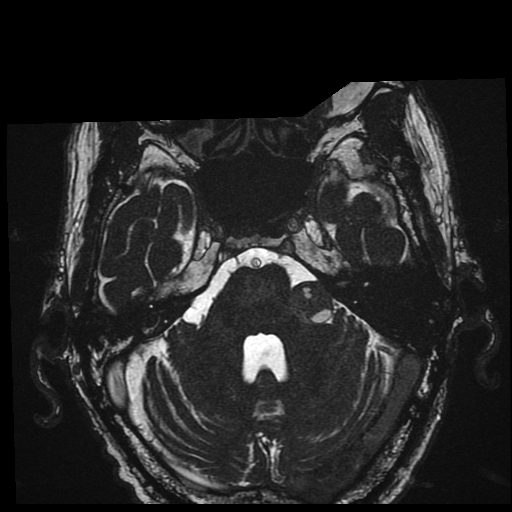
Axial 1.5 T MRI through the temporal bones and posterior fossa of a man; standard radiological display.
FIESTA image, slice 40/64 from the bottom; slice spacing 0.5 mm.
Findings:
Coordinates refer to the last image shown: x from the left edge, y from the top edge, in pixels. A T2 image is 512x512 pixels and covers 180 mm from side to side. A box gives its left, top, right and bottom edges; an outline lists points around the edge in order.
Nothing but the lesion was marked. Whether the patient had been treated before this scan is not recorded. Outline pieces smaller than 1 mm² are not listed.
Left vestibular schwannoma: outline [299,282], [292,288], [288,304], [292,317], [298,323], [311,326], [323,325], [329,319], [333,309], [329,292], [318,282]. Longest in-plane diameter 17 mm, perpendicular width 16 mm. It is darker than the cerebrospinal fluid.
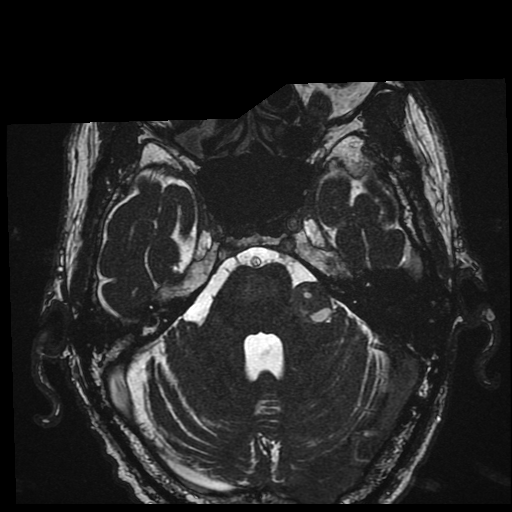
Slice 42 of 64.
Tumor: outline [300,282], [292,292], [291,304], [293,309], [299,317], [307,321], [325,321], [331,315], [332,311], [330,295], [317,282]. Longest in-plane diameter 16 mm, perpendicular width 14 mm. It is darker than the cerebrospinal fluid.
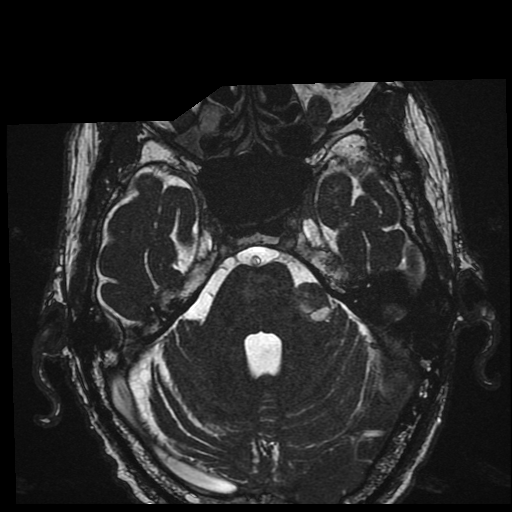
Slice 44 of 64.
Tumor: outline [297,285], [294,291], [294,301], [299,315], [304,319], [315,322], [323,321], [327,318], [331,312], [332,305], [331,299], [323,287], [319,284], [311,282], [303,282], [301,285]. Longest in-plane diameter 16 mm, perpendicular width 13 mm.
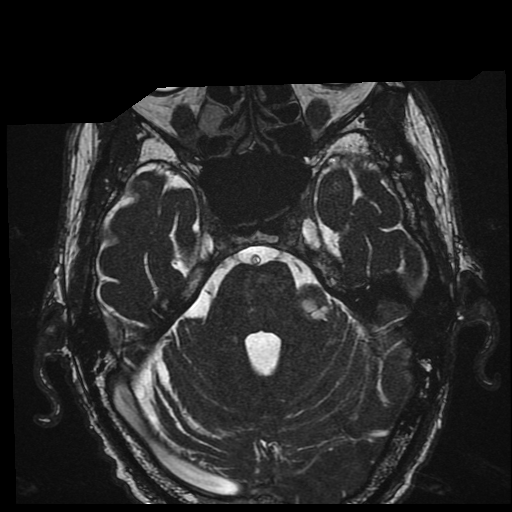
Slice 46 of 64.
Tumor: outline [302,284], [297,294], [297,300], [303,318], [309,323], [318,324], [326,322], [330,315], [330,305], [325,292], [315,283]. Longest in-plane diameter 16 mm, perpendicular width 11 mm. It is darker than the cerebrospinal fluid.
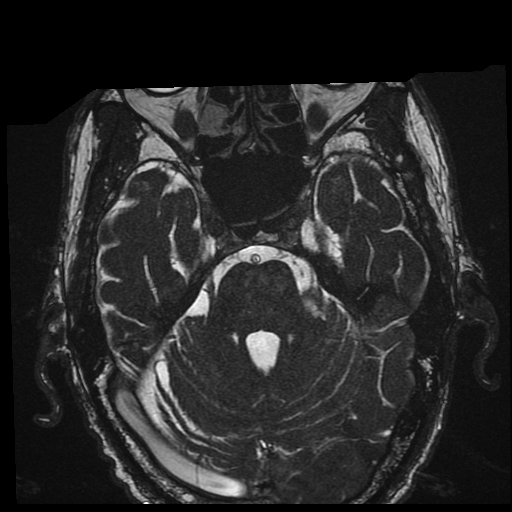
Slice 48 of 64.
Tumor: outline [307,289], [303,293], [303,309], [311,318], [319,318], [319,316], [322,313], [322,310], [323,310], [322,291], [321,291], [321,289]. Longest in-plane diameter 11 mm, perpendicular width 8.5 mm.
Summary:
These levels pass through the upper part of a left vestibular schwannoma that spans 17 mm from bottom to top.